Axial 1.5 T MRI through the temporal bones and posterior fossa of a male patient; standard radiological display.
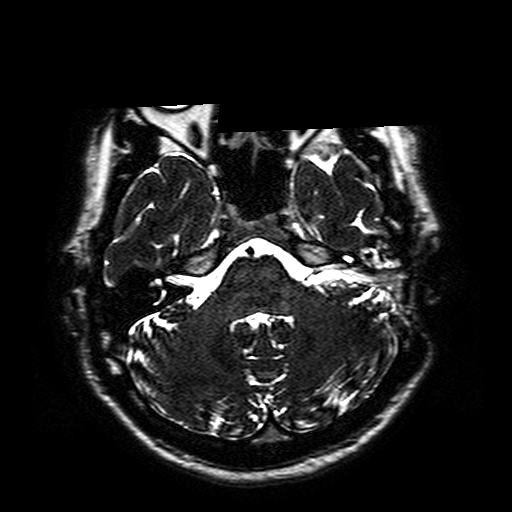
High-resolution T2-weighted (DRIVE) image, slice 57/85 from the bottom; slice spacing 0.6 mm.
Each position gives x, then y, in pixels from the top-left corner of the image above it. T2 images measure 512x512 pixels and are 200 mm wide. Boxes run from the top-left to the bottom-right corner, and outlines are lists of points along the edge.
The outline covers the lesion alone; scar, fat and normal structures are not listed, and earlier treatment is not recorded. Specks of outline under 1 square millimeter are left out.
Left vestibular schwannoma (acoustic neuroma): box {"x1": 313, "y1": 271, "x2": 320, "y2": 275}. Longest in-plane diameter 3.1 mm, perpendicular width 1.2 mm.
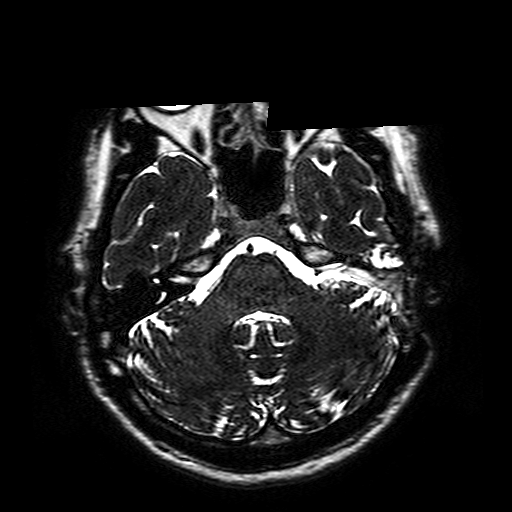
Slice 59 of 85, 1.2 mm higher.
Tumor: box {"x1": 315, "y1": 269, "x2": 321, "y2": 276}. Longest in-plane diameter 2.8 mm, perpendicular width 2.5 mm.
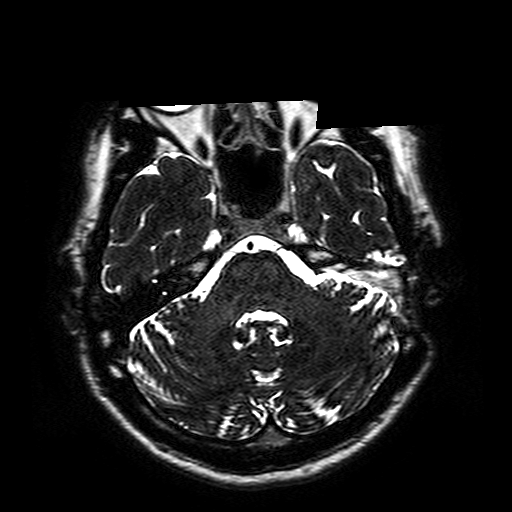
Slice 61 of 85, 1.2 mm higher.
Tumor: box {"x1": 314, "y1": 269, "x2": 323, "y2": 276}. Longest in-plane diameter 3.6 mm, perpendicular width 3 mm. The tumor's outline ends on this slice.
The tumor is at its widest on slice 61: 3.6 x 3 mm. Over all slices it is 3.6 mm tall, with a volume of 0.01 cm³.